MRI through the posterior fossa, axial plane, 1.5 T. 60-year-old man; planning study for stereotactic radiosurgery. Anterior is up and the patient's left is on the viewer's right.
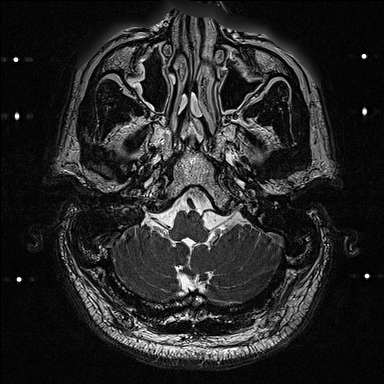
Thin-slice T2-weighted TSE, slice 11 of 40 (counted upward, 1.5 mm apart).
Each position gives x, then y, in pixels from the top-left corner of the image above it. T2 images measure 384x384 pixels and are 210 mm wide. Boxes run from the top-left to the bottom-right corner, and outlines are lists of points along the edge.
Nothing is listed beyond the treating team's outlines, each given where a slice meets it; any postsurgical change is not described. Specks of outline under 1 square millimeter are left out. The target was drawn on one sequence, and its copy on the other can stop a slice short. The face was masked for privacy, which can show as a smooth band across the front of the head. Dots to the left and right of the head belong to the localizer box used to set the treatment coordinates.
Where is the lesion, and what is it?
There is a left-sided vestibular schwannoma, box x1=226, y1=225, x2=231, y2=230. It measures 3.7 x 2.3 mm on this slice (longest diameter and the width at right angles to it).
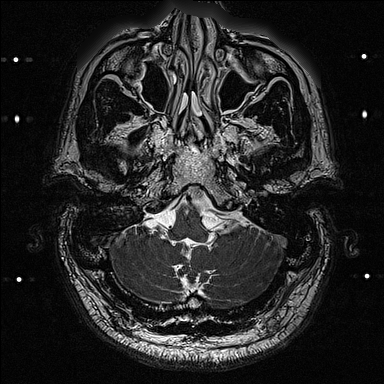
Thin-slice T2-weighted TSE, one slice higher (12/40).
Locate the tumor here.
Tumor: box x1=222, y1=220, x2=236, y2=233. It measures 9.1 x 6.2 mm on this slice (longest diameter and the width at right angles to it). It is darker than the cerebrospinal fluid.
These levels pass through the lower part of a left vestibular schwannoma that spans 27 mm from bottom to top.